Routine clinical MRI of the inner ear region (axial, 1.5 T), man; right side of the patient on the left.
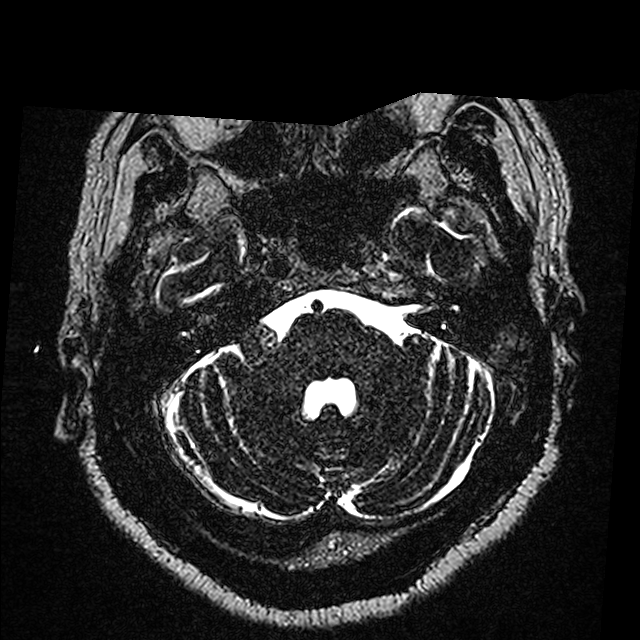
Slice 41 of 72, high-resolution T2-weighted (SPACE) (0.6 mm spacing, numbered from below).
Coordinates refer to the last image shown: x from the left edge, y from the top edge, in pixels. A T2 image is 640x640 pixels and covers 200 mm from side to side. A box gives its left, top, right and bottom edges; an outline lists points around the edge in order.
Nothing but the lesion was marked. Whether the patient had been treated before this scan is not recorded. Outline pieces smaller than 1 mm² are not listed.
Vestibular schwannoma on the right, outline (254, 325), (244, 330), (240, 335), (239, 348), (245, 357), (245, 363), (254, 372), (265, 372), (274, 362), (279, 339), (272, 329), (266, 326). It measures 15 x 13 mm on this slice (longest diameter and the width at right angles to it). Its signal is lower than that of CSF on this sequence.
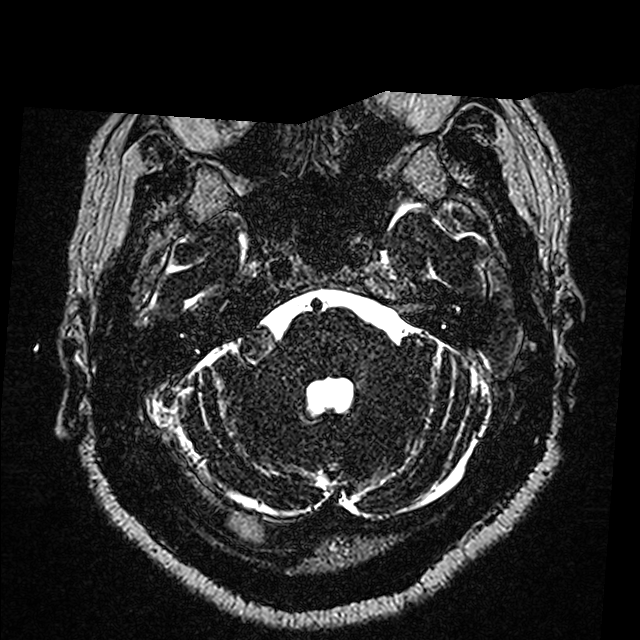
Slice 43 of 72.
Schwannoma, outline (266, 327), (257, 327), (251, 330), (246, 335), (245, 339), (241, 342), (241, 355), (243, 356), (243, 358), (252, 363), (257, 363), (261, 358), (269, 354), (273, 348), (274, 337), (271, 331). It measures 12 x 9.3 mm on this slice (longest diameter and the width at right angles to it). Its signal is lower than that of CSF on this sequence.
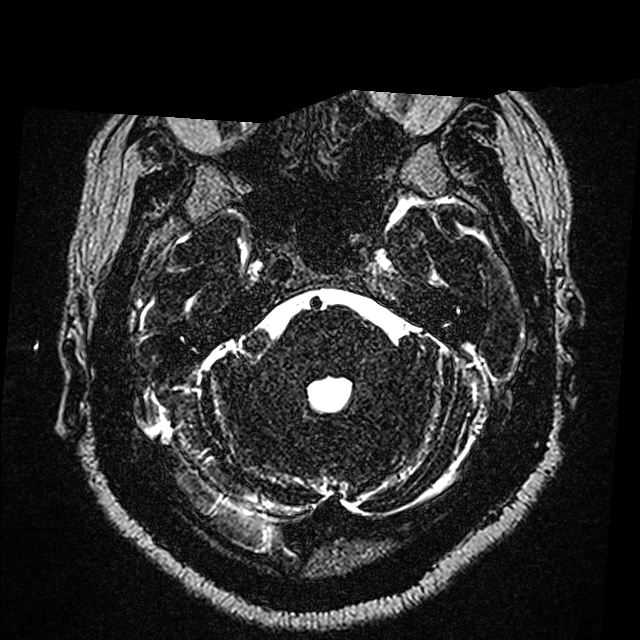
Slice 45 of 72.
Schwannoma, outline (264, 330), (257, 330), (251, 336), (247, 337), (244, 340), (244, 347), (246, 350), (248, 350), (251, 353), (260, 353), (262, 350), (264, 350), (270, 344), (271, 337). It measures 8.9 x 7 mm on this slice (longest diameter and the width at right angles to it).
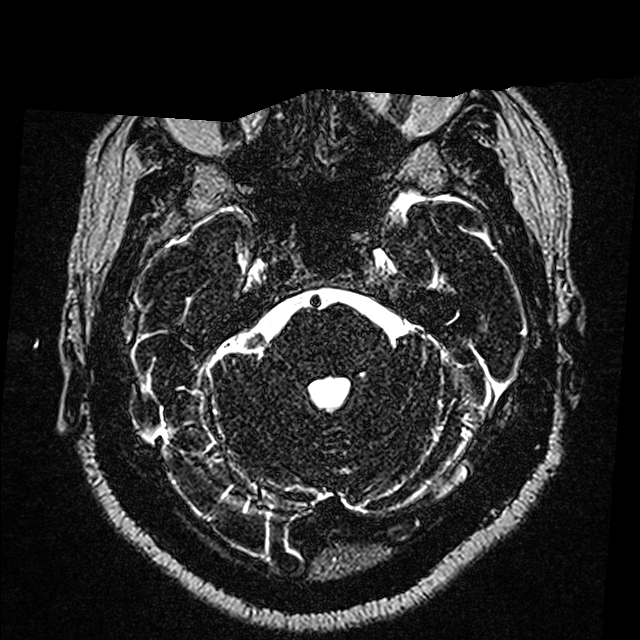
Slice 47 of 72.
Schwannoma, box [248, 333, 262, 346]. It measures 5.9 x 3.1 mm on this slice (longest diameter and the width at right angles to it). This is the highest slice with a tumor outline.
These levels pass through the upper part of a right vestibular schwannoma that spans 11 mm from bottom to top.